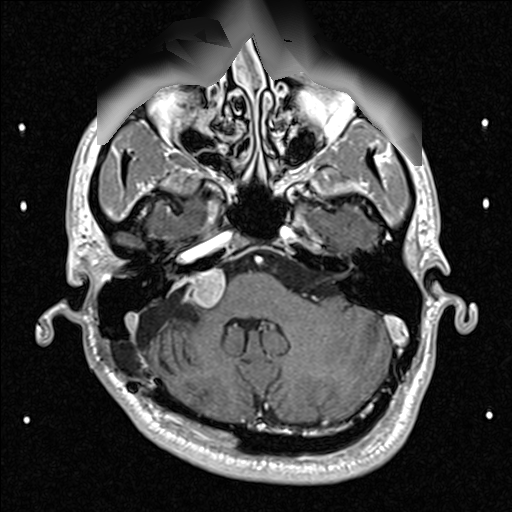
Stereotactic planning MRI (1.5 T), axial, 37-year-old man. Standard radiological display.
T1-weighted with contrast, slice 45 of 120 (counted upward, 1.5 mm apart).
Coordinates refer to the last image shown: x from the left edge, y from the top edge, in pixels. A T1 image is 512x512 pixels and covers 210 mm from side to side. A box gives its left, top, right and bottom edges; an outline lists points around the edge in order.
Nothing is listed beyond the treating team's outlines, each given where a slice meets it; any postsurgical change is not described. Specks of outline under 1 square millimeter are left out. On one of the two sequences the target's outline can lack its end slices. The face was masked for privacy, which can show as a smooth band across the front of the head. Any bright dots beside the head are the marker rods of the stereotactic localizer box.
Vestibular schwannoma (acoustic neuroma) on the right, outline [193,300], [195,289], [191,283], [194,276], [214,268], [221,270], [225,278], [225,287], [218,302], [210,308], [204,307]. On this slice it is 17 mm along its longest axis and 14 mm across. The lesion enhances fairly homogeneously.
The right cochlea: box {"left": 165, "top": 263, "right": 178, "bottom": 272}.
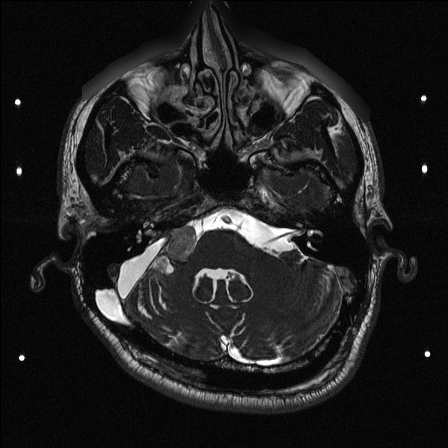
Nearly the same level, thin-slice T2-weighted CISS, slice 31/80.
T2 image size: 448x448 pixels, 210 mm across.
Tumor: outline [193,227], [196,234], [196,242], [190,254], [182,260], [177,259], [168,253], [169,244], [166,238], [169,232], [186,225]. On this slice it is 17 mm along its longest axis and 14 mm across. Its signal is lower than that of CSF on this sequence.
The right cochlea: box {"left": 143, "top": 220, "right": 154, "bottom": 228}.
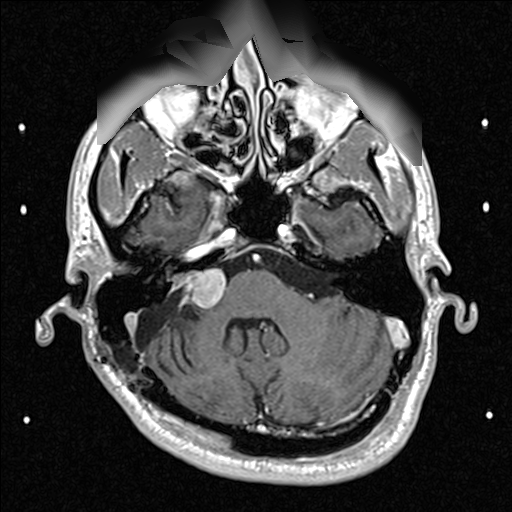
T1-weighted with contrast, one slice higher (46/120).
Tumor: outline [192,301], [194,292], [191,276], [196,273], [202,273], [211,269], [221,270], [225,278], [225,285], [223,295], [213,306], [207,308], [200,306]. On this slice it is 17 mm along its longest axis and 15 mm across. It enhances strongly and fairly evenly.
The right cochlea: box {"left": 164, "top": 264, "right": 177, "bottom": 273}.
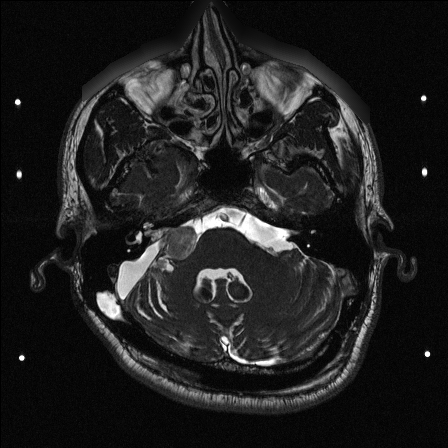
Nearly the same level, thin-slice T2-weighted CISS, slice 32/80.
Tumor: outline [192,227], [196,236], [196,244], [193,250], [188,256], [180,260], [174,259], [167,253], [169,246], [166,232], [170,229], [176,229], [183,226]. On this slice it is 17 mm along its longest axis and 15 mm across. It is darker than the cerebrospinal fluid.
The right cochlea: box {"left": 143, "top": 222, "right": 154, "bottom": 230}.
Largest axial size 17 x 15 mm, craniocaudal extent 20 mm, volume 2.2 cm³ (from the T1 outlines on all slices).
The shortest distance from the tumor to the cochlea, over all slices, is 6.5 mm.